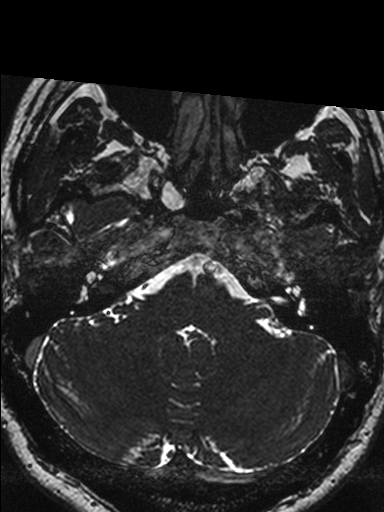
Routine clinical MRI of the inner ear region (axial, 1.5 T), man; right side of the patient on the left.
Thin-slice T2-weighted CISS image, slice 40/64 from the bottom; slice spacing 0.7 mm.
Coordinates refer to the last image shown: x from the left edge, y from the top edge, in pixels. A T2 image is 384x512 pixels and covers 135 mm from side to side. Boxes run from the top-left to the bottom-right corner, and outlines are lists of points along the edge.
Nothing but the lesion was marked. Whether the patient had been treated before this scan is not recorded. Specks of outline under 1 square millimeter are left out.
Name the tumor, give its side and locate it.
There is a right-sided vestibular schwannoma (acoustic neuroma), 2 parts, box [97, 283, 114, 293]; box [118, 296, 128, 302]. This is the lowest slice with a tumor outline.
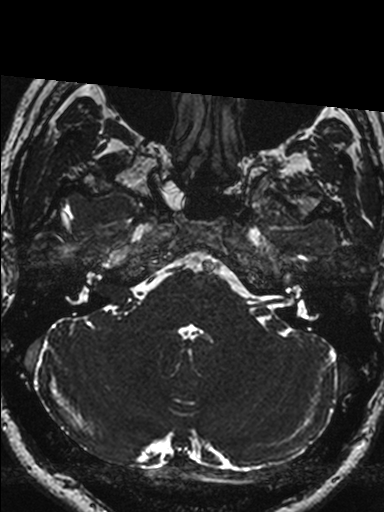
Slice 42 of 64, 1.4 mm higher.
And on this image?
The tumor on this image: outline (94, 281), (94, 289), (100, 291), (106, 298), (108, 298), (110, 301), (112, 301), (115, 304), (123, 304), (126, 300), (129, 300), (129, 298), (131, 296), (133, 296), (133, 293), (130, 290), (126, 290), (123, 287), (111, 285), (109, 283). On this slice it is 15 mm along its longest axis and 6.5 mm across. Compared with the bright fluid it appears gray.
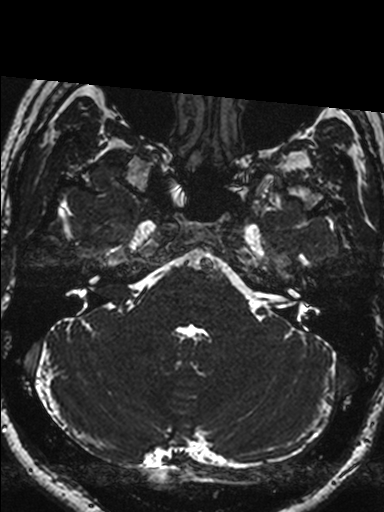
Slice 44 of 64, 1.4 mm higher.
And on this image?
The tumor on this image: outline (131, 291), (129, 290), (129, 287), (125, 284), (99, 286), (95, 288), (95, 290), (99, 294), (104, 295), (106, 298), (110, 299), (117, 305), (125, 303), (128, 299), (130, 299). On this slice it is 13 mm along its longest axis and 7.8 mm across. It is darker than the cerebrospinal fluid.
These levels pass through the lower part of a right vestibular schwannoma (acoustic neuroma) that spans 6.3 mm from bottom to top.